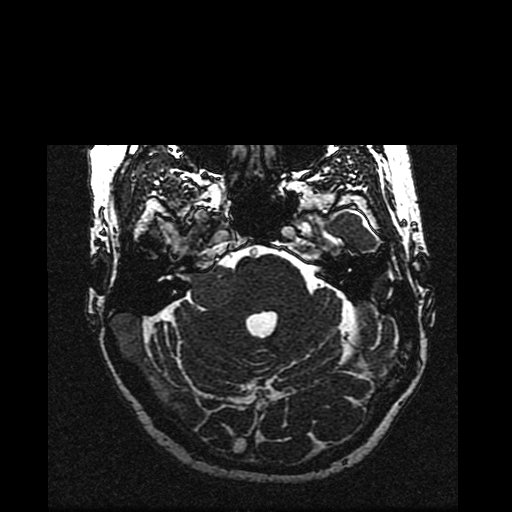
Routine MRI of the internal auditory meatuses and cerebellopontine angles, axial plane, 1.5 T, female patient. The patient's left is on the viewer's right. The slices are somewhat oblique; heights and depths follow the stack.
High-resolution T2-weighted (FIESTA) image, slice 66/116 from the bottom; slice spacing 0.4 mm.
Findings:
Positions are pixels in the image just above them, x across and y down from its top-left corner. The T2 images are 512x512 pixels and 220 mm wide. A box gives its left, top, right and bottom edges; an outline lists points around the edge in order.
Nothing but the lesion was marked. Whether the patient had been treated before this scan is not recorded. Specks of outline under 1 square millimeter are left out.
Right vestibular schwannoma: outline [233,269], [216,264], [209,272], [186,272], [184,275], [193,280], [193,300], [198,305], [210,309], [216,308], [226,302], [234,287]. It measures 22 x 20 mm on this slice (longest diameter and the width at right angles to it). Compared with the bright fluid it appears gray.
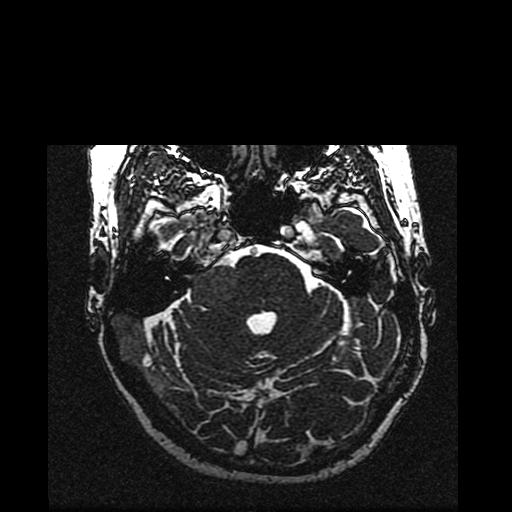
1.2 mm higher: slice 69/116.
Tumor: outline [228,258], [219,267], [215,267], [204,273], [195,274], [193,281], [190,283], [191,299], [194,303], [215,306], [229,300], [236,294], [239,272], [235,267], [230,266]. It measures 24 x 19 mm on this slice (longest diameter and the width at right angles to it). Its signal is lower than that of CSF on this sequence.
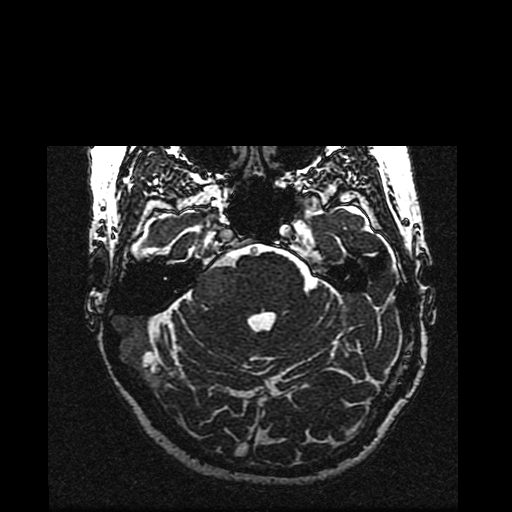
1.2 mm higher: slice 72/116.
Tumor: outline [234,257], [227,256], [216,266], [207,268], [196,276], [196,295], [205,305], [211,307], [221,305], [237,294], [238,281]. It measures 24 x 19 mm on this slice (longest diameter and the width at right angles to it). It is darker than the cerebrospinal fluid.
Summary:
These levels pass through the middle part of a right vestibular schwannoma that spans 22 mm from bottom to top.